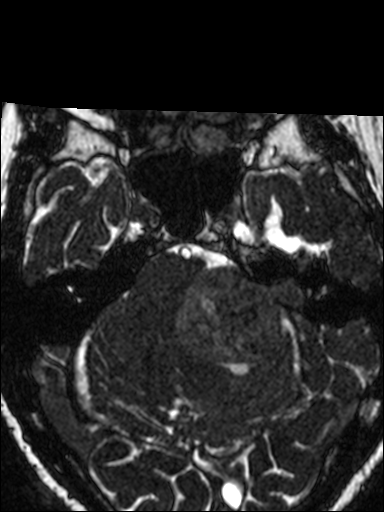
Axial 1.5 T MRI through the temporal bones and posterior fossa of a man; standard radiological display.
CISS image, slice 59/88 from the bottom; slice spacing 0.7 mm.
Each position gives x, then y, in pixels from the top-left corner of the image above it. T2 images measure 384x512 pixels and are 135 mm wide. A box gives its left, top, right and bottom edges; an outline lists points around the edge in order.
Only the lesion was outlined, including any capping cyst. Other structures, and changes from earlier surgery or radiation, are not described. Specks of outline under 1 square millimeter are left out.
Left acoustic neuroma (vestibular schwannoma): outline (205,268), (194,277), (178,308), (179,344), (192,356), (232,374), (253,371), (281,346), (280,305), (300,306), (302,289), (293,278), (264,286), (229,266). Longest in-plane diameter 47 mm, perpendicular width 40 mm. It is darker than the cerebrospinal fluid.
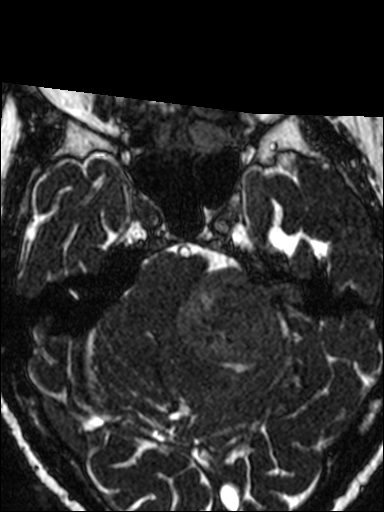
1.4 mm higher: slice 61/88.
Schwannoma, outline (298,284), (266,287), (254,284), (235,269), (208,273), (197,279), (179,302), (175,323), (179,341), (201,361), (237,373), (256,368), (279,344), (274,297), (284,295), (294,304), (301,303). Longest in-plane diameter 47 mm, perpendicular width 37 mm. It is darker than the cerebrospinal fluid.
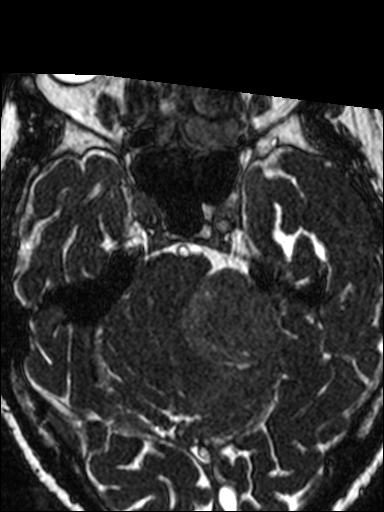
1.4 mm higher: slice 63/88.
Schwannoma, outline (227,267), (195,285), (183,309), (182,332), (207,362), (250,369), (277,346), (278,318), (268,297), (255,291), (239,269). Longest in-plane diameter 37 mm, perpendicular width 34 mm.
These levels pass through the middle part of the tumor, which is 43 mm tall in all.